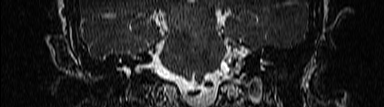
52-year-old male patient. Coronal views rebuilt from the axial 3D planning MRI (1.5 T), patient's right on the left.
High-resolution T2-weighted, coronal plane.
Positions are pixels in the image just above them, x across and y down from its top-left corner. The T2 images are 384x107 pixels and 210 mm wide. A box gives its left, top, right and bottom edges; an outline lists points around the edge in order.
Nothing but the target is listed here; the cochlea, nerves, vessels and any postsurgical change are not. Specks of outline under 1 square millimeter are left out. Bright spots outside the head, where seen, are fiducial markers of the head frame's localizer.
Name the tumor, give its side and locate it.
Acoustic neuroma (vestibular schwannoma) on the left, box [220, 50, 244, 74]. Transverse 13 mm, craniocaudal 13 mm in this plane.
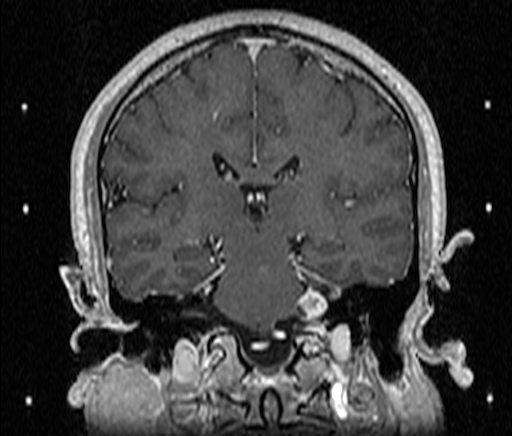
The same plane, post-gadolinium T1-weighted.
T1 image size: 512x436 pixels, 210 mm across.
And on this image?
Schwannoma, box [295, 288, 327, 320]. Transverse 13 mm, craniocaudal 13 mm in this plane. The enhancement is patchy, and part of the lesion stays darker.
From the outlines on all axial T1 slices, the tumor spans 19 mm from side to side, 12 mm from front to back and 14 mm from bottom to top; its volume is 1.0 cm³.